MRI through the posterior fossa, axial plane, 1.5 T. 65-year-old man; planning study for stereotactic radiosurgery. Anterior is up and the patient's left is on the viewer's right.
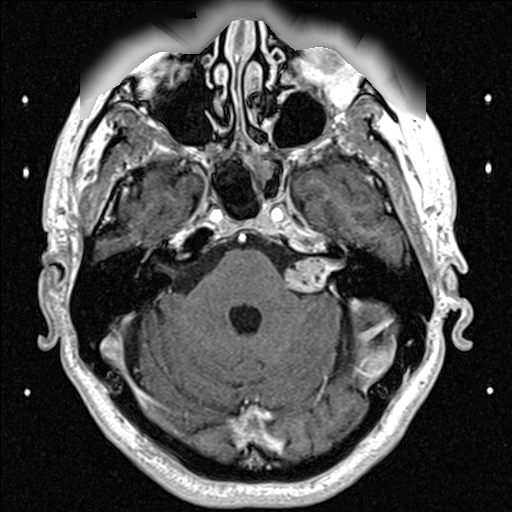
Slice 38 of 120, post-gadolinium T1-weighted (1.5 mm spacing, numbered from below).
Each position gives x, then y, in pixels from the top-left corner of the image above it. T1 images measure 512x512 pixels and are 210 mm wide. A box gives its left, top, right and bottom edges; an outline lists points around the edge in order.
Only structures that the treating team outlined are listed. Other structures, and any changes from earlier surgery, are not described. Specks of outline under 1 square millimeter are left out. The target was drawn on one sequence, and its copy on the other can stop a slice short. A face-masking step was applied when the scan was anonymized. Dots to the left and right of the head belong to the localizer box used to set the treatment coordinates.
Left vestibular schwannoma: outline (x=343, y=266), (x=340, y=269), (x=331, y=272), (x=327, y=277), (x=324, y=287), (x=318, y=291), (x=311, y=293), (x=291, y=288), (x=286, y=282), (x=285, y=275), (x=288, y=265), (x=309, y=257), (x=324, y=258), (x=340, y=263). Longest in-plane diameter 24 mm, perpendicular width 14 mm. The lesion enhances.
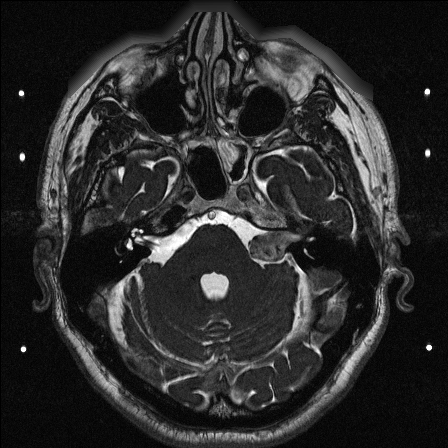
The matching thin-slice T2-weighted CISS slice (31 of 80).
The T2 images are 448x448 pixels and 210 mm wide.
Tumor: outline (x=300, y=239), (x=298, y=241), (x=289, y=244), (x=286, y=248), (x=283, y=257), (x=278, y=261), (x=272, y=262), (x=254, y=258), (x=250, y=252), (x=249, y=246), (x=252, y=238), (x=270, y=231), (x=283, y=232), (x=297, y=236). Longest in-plane diameter 24 mm, perpendicular width 14 mm. It is darker than the cerebrospinal fluid.
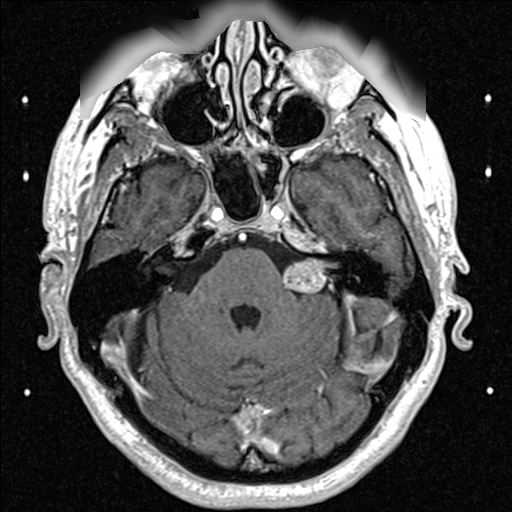
Next slice up, post-gadolinium T1-weighted (39 of 120).
Tumor: outline (x=283, y=277), (x=285, y=271), (x=295, y=263), (x=309, y=258), (x=321, y=261), (x=332, y=266), (x=324, y=268), (x=324, y=275), (x=327, y=277), (x=326, y=282), (x=322, y=289), (x=314, y=293), (x=295, y=291), (x=285, y=286). Longest in-plane diameter 21 mm, perpendicular width 15 mm. It is bright after contrast.
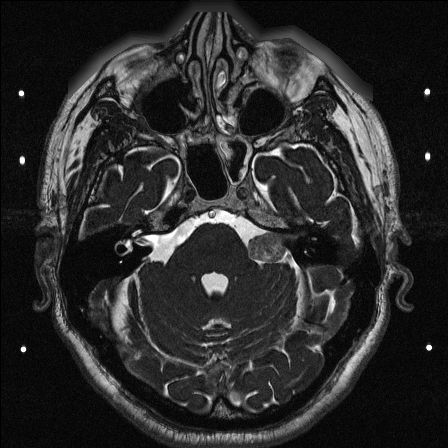
The matching thin-slice T2-weighted CISS slice (32 of 80).
Tumor: outline (x=290, y=239), (x=283, y=241), (x=283, y=246), (x=286, y=248), (x=285, y=252), (x=281, y=259), (x=275, y=263), (x=258, y=260), (x=249, y=256), (x=247, y=248), (x=249, y=243), (x=258, y=236), (x=270, y=232), (x=283, y=234). Longest in-plane diameter 21 mm, perpendicular width 15 mm. It is darker than the cerebrospinal fluid.
The tumor is at its widest on T1 slice 38: 24 x 14 mm. Over all slices it is 16 mm tall, with a volume of 2.1 cm³.